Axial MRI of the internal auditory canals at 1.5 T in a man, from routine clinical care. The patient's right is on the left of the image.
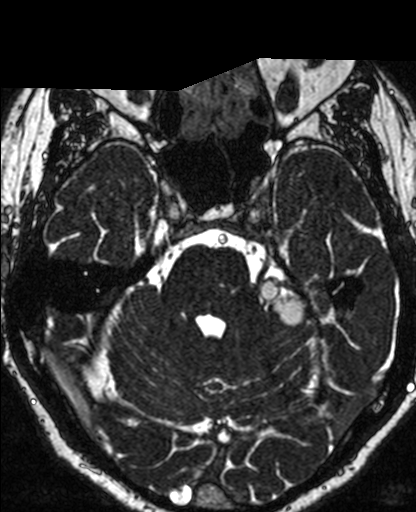
Slice 46 of 64, heavily T2-weighted 3D CISS (0.7 mm spacing, numbered from below).
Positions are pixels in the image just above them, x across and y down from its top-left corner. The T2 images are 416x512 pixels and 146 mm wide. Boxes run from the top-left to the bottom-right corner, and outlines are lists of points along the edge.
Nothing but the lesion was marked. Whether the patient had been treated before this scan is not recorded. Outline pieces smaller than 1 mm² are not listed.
Left vestibular schwannoma: outline (x=261, y=283), (x=259, y=296), (x=265, y=300), (x=271, y=308), (x=271, y=311), (x=279, y=317), (x=279, y=321), (x=282, y=321), (x=285, y=325), (x=298, y=325), (x=305, y=313), (x=305, y=304), (x=297, y=299), (x=283, y=301), (x=279, y=296), (x=279, y=285), (x=272, y=282). Longest in-plane diameter 20 mm, perpendicular width 11 mm. Compared with the bright fluid it appears gray.
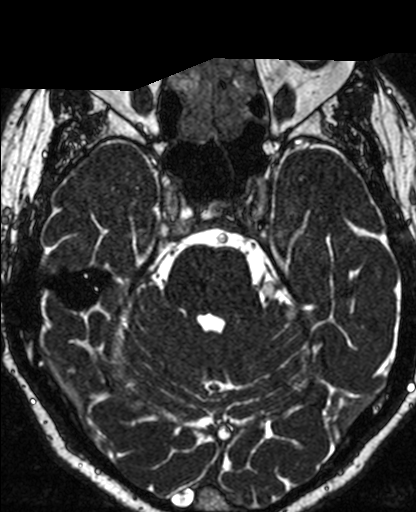
1.4 mm higher: slice 48/64.
Schwannoma, 2 parts, box x1=281, y1=305, x2=296, y2=321; box x1=262, y1=283, x2=274, y2=297. It is darker than the cerebrospinal fluid. This slice clips the upper edge of the tumor.
These levels pass through the upper part of a left vestibular schwannoma that spans 22 mm from bottom to top.